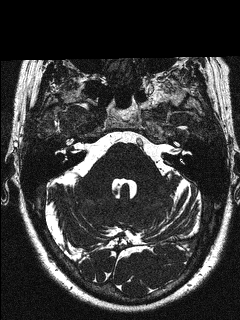
Routine clinical MRI of the inner ear region (axial, 1.5 T), female patient; right side of the patient on the left.
CISS, slice 27 of 52 (counted upward, 0.6 mm apart).
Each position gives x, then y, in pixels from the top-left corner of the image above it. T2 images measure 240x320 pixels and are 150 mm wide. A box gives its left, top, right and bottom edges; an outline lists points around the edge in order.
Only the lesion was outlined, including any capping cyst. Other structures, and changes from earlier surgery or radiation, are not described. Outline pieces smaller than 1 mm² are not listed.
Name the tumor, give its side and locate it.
On the patient's right side there is a vestibular schwannoma: box [68, 147, 75, 152]. Longest in-plane diameter 4.9 mm, perpendicular width 3.6 mm.
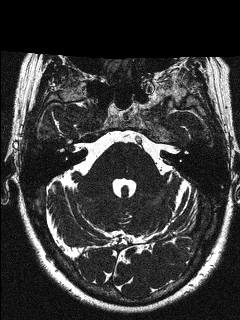
Slice 29 of 52, 1.2 mm higher.
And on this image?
Schwannoma, box [69, 146, 75, 152]. Longest in-plane diameter 4.8 mm, perpendicular width 4.3 mm.
These levels pass through the middle part of the tumor, which is 3 mm tall in all.